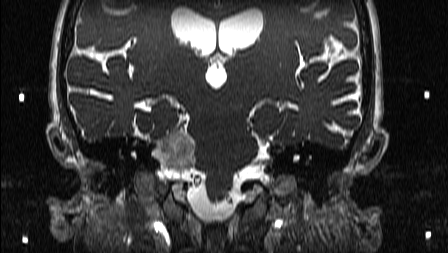
64-year-old female patient. Coronal views rebuilt from the axial 3D planning MRI (1.5 T), patient's right on the left.
Heavily T2-weighted 3D CISS, coronal plane 1 of 3, front to back.
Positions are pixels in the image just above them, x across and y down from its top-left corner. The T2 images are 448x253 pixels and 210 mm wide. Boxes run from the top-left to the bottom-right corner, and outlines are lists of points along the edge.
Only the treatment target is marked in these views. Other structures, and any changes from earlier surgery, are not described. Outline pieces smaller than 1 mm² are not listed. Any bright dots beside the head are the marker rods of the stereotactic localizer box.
Vestibular schwannoma on the right, box [157, 129, 195, 169]. It measures 18 mm from side to side and 19 mm from top to bottom in this plane. Its signal is lower than that of CSF on this sequence.
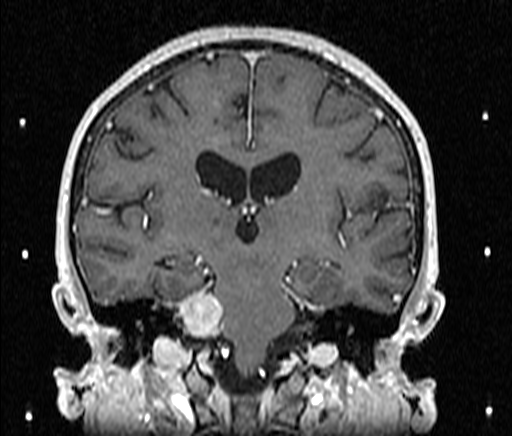
The same plane, post-gadolinium T1-weighted.
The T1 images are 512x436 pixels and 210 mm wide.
The tumor on this image: box [179, 291, 223, 336]. It measures 18 mm from side to side and 18 mm from top to bottom in this plane. It enhances strongly and fairly evenly.
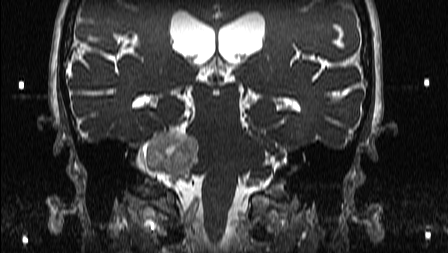
Heavily T2-weighted 3D CISS, coronal plane 2 of 3, front to back.
The tumor on this image: box [147, 130, 198, 177]. It measures 24 mm from side to side and 22 mm from top to bottom in this plane.
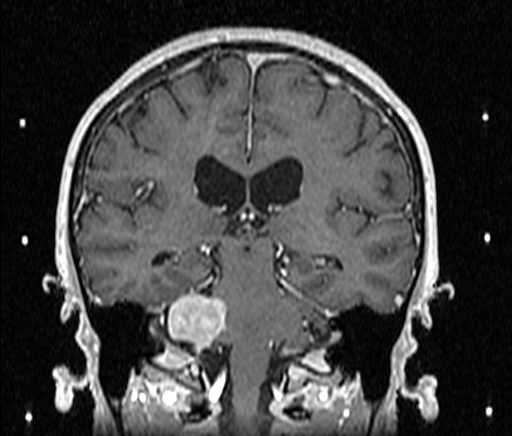
The same plane, post-gadolinium T1-weighted.
The tumor on this image: box [168, 292, 226, 346]. It measures 24 mm from side to side and 22 mm from top to bottom in this plane.
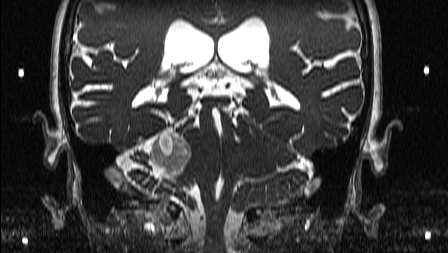
Heavily T2-weighted 3D CISS, coronal plane 3 of 3, front to back.
The tumor on this image: box [152, 134, 191, 171]. It measures 18 mm from side to side and 17 mm from top to bottom in this plane.
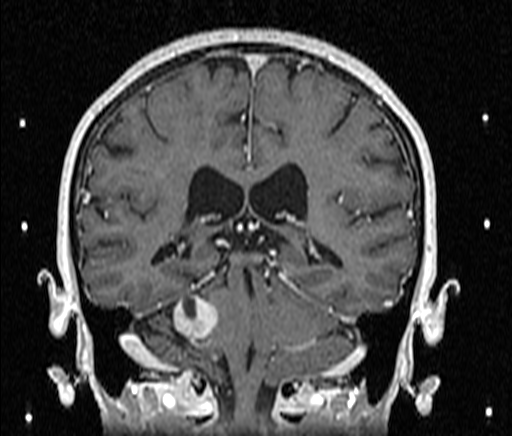
The same plane, post-gadolinium T1-weighted.
The tumor on this image: box [174, 296, 218, 338]. It measures 18 mm from side to side and 17 mm from top to bottom in this plane. It enhances unevenly, with darker areas inside.
Overall extent on T1: 25 mm transverse, 25 mm anteroposterior, 22 mm craniocaudal. Volume 6.0 cm³.